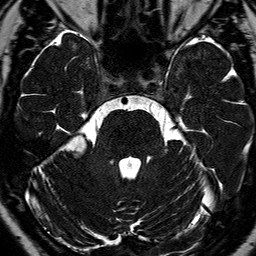
Axial 1.5 T MRI through the temporal bones and posterior fossa of a male patient; standard radiological display.
Heavily T2-weighted image, slice 32/40 from the bottom; slice spacing 0.7 mm.
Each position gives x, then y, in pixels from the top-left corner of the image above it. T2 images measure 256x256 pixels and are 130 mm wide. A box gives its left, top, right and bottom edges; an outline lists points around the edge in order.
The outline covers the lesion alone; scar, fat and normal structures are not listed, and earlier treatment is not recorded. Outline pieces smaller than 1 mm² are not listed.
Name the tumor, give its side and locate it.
On the patient's right side there is a vestibular schwannoma: outline [75, 134], [71, 138], [69, 138], [69, 140], [67, 140], [67, 142], [65, 143], [65, 152], [71, 159], [79, 160], [87, 154], [88, 149], [89, 149], [89, 142], [88, 142], [85, 135]. It measures 14 x 12 mm on this slice (longest diameter and the width at right angles to it).
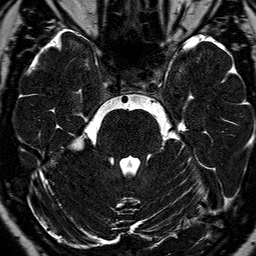
Slice 34 of 40.
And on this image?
Tumor: outline [84, 136], [78, 136], [74, 140], [72, 140], [72, 142], [68, 145], [68, 149], [70, 149], [71, 151], [82, 151], [82, 150], [84, 150], [84, 147], [85, 147]. It measures 10 x 7.7 mm on this slice (longest diameter and the width at right angles to it).
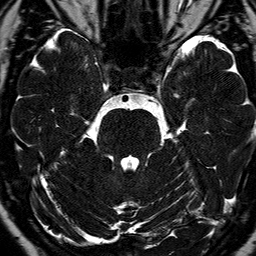
Slice 36 of 40.
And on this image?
Tumor: box left=75, top=142, right=80, bottom=148. It measures 3.9 x 3.5 mm on this slice (longest diameter and the width at right angles to it). This is the highest slice with a tumor outline.
These levels pass through the upper part of the tumor, which is 24 mm tall in all.